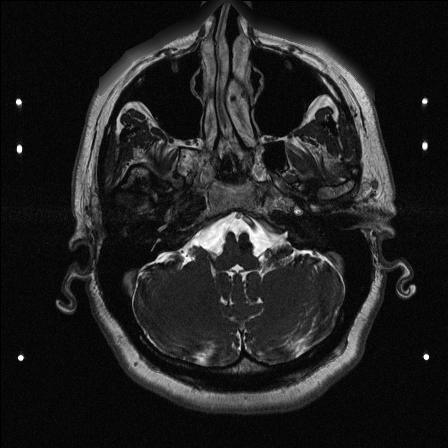
MRI through the posterior fossa, axial plane, 1.5 T. 48-year-old woman; planning study for stereotactic radiosurgery. Anterior is up and the patient's left is on the viewer's right.
CISS, slice 29 of 80 (counted upward, 1.5 mm apart).
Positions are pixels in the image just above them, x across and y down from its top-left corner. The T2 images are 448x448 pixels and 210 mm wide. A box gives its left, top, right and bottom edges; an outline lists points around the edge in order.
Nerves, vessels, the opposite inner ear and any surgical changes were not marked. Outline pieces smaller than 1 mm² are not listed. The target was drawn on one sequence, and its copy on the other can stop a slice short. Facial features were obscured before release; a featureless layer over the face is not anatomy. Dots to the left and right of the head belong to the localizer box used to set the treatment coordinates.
Right cochlea: box x1=157, y1=224, x2=167, y2=232.
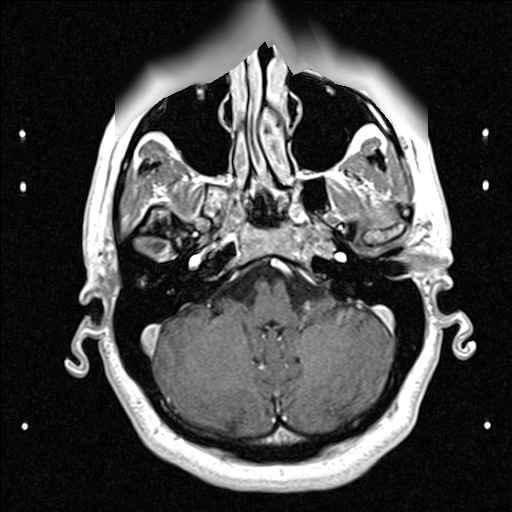
T1-weighted with contrast image at about the same level (slice 36 of 120).
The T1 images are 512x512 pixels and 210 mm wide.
Right cochlea: box x1=180, y1=273, x2=192, y2=283.
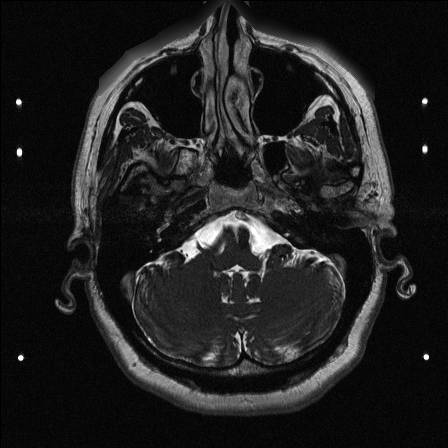
Slice 30 of 80, CISS.
Right cochlea: box x1=156, y1=222, x2=170, y2=234.
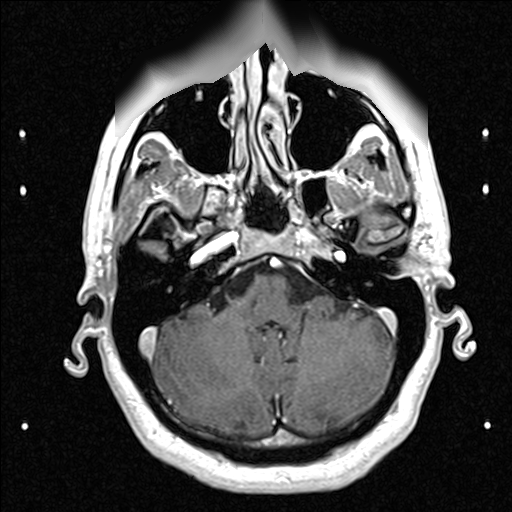
T1-weighted with contrast image at about the same level (slice 37 of 120).
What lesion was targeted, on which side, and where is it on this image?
On the patient's right side there is a vestibular schwannoma (acoustic neuroma): box x1=213, y1=286, x2=220, y2=293. On this slice it is 3.7 mm along its longest axis and 2.2 mm across. This is the lowest slice with a tumor outline.
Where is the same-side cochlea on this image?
Right cochlea: box x1=179, y1=271, x2=195, y2=284.
These levels pass through the lower part of a right vestibular schwannoma (acoustic neuroma) that spans 9 mm from bottom to top.
At their closest over all slices, the outlines of the tumor and the cochlea are 3.9 mm apart.